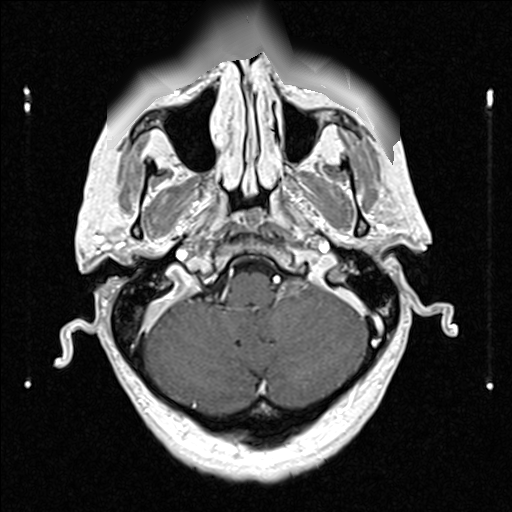
63-year-old female patient. Axial 1.5 T MRI through the skull base and posterior fossa, done to plan Gamma Knife treatment; right side of the patient on the left.
Contrast-enhanced T1-weighted, slice 33 of 120 (counted upward, 1.5 mm apart).
Findings:
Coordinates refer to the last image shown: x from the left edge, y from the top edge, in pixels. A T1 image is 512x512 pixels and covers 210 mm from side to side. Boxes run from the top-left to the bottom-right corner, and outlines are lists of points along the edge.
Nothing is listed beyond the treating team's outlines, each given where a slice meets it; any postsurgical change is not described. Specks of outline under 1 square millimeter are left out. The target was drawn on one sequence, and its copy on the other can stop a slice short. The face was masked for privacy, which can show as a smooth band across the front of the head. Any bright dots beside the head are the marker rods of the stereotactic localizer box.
Left vestibular schwannoma (acoustic neuroma): box {"left": 286, "top": 278, "right": 313, "bottom": 301}. It measures 12 x 9.1 mm on this slice (longest diameter and the width at right angles to it). This is the lowest slice with a tumor outline.
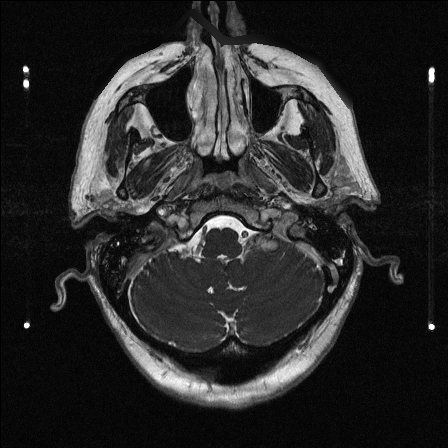
Nearly the same level, high-resolution T2-weighted (CISS), slice 34/80.
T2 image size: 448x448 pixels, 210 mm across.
Schwannoma, box {"left": 253, "top": 232, "right": 277, "bottom": 253}. It measures 12 x 9.2 mm on this slice (longest diameter and the width at right angles to it). It is darker than the cerebrospinal fluid.
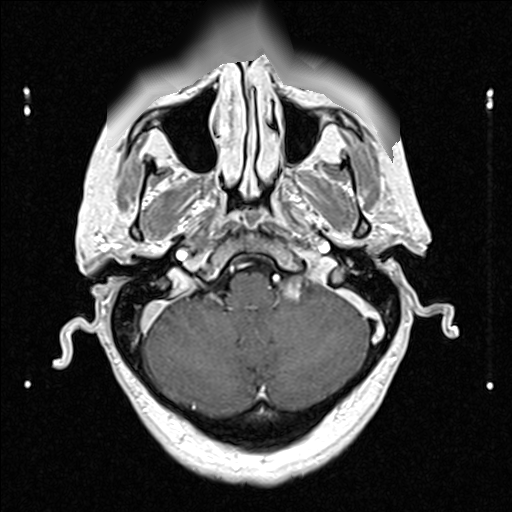
Contrast-enhanced T1-weighted, one slice higher (34/120).
Schwannoma, box {"left": 283, "top": 277, "right": 318, "bottom": 304}. It measures 14 x 10 mm on this slice (longest diameter and the width at right angles to it). It is largely non-enhancing inside, a cystic-looking pattern.
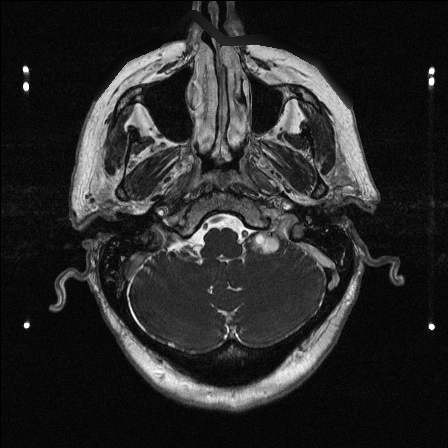
Nearly the same level, high-resolution T2-weighted (CISS), slice 35/80.
Schwannoma, box {"left": 250, "top": 231, "right": 281, "bottom": 255}. It measures 15 x 11 mm on this slice (longest diameter and the width at right angles to it).
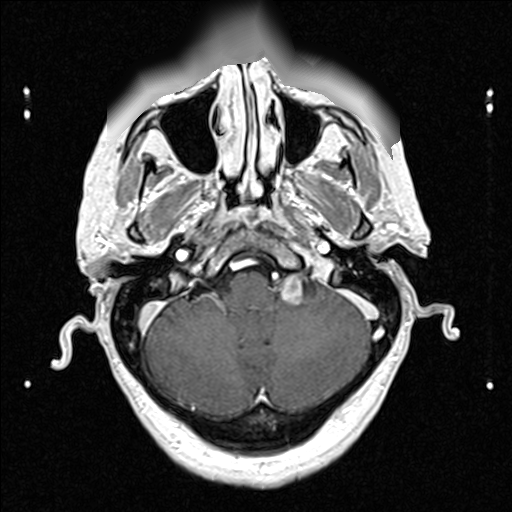
Contrast-enhanced T1-weighted, one slice higher (35/120).
Schwannoma, box {"left": 280, "top": 274, "right": 320, "bottom": 305}. It measures 16 x 13 mm on this slice (longest diameter and the width at right angles to it).
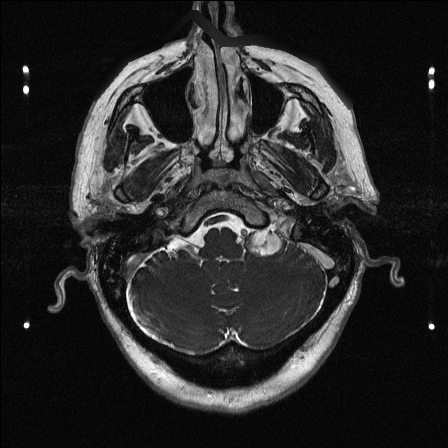
Nearly the same level, high-resolution T2-weighted (CISS), slice 36/80.
Schwannoma, box {"left": 247, "top": 229, "right": 283, "bottom": 257}. It measures 17 x 14 mm on this slice (longest diameter and the width at right angles to it).
IMPRESSION:
These levels pass through the lower part of the tumor, which is 28 mm tall in all.